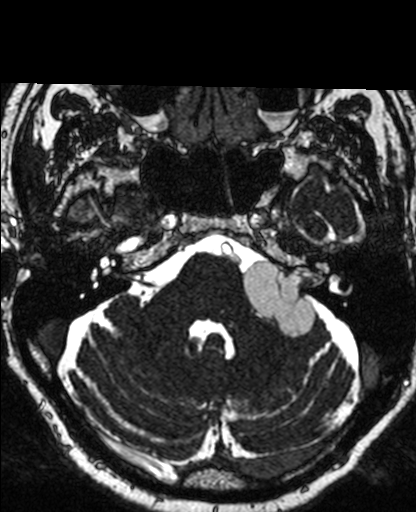
Routine clinical MRI of the inner ear region (axial, 1.5 T), male patient; right side of the patient on the left.
CISS image, slice 35/64 from the bottom; slice spacing 0.7 mm.
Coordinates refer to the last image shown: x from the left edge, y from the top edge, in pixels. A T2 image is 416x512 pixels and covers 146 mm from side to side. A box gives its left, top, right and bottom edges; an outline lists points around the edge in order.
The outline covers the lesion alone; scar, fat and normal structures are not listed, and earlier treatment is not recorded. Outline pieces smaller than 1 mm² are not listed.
Left vestibular schwannoma (acoustic neuroma): outline (255 262), (243 272), (242 278), (243 294), (255 314), (269 321), (282 336), (302 339), (316 324), (316 314), (303 296), (302 289), (319 282), (319 278), (306 272), (288 273), (279 266), (271 265), (269 261). On this slice it is 32 mm along its longest axis and 24 mm across. It is darker than the cerebrospinal fluid.
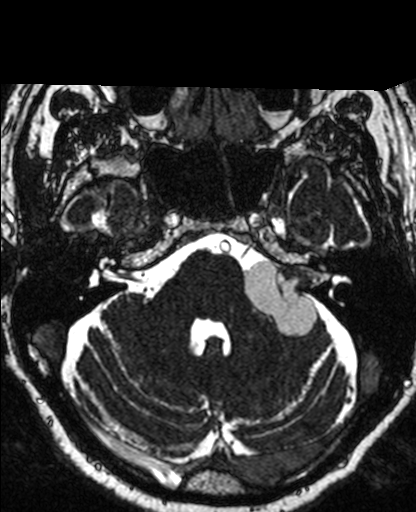
Slice 37 of 64.
Schwannoma, outline (248 268), (242 274), (242 289), (251 307), (268 317), (275 330), (285 337), (298 338), (307 334), (317 322), (318 311), (305 291), (321 282), (321 275), (284 268), (276 262), (260 262). On this slice it is 31 mm along its longest axis and 25 mm across.
Left vestibular schwannoma (acoustic neuroma), 32 x 24 mm at its widest on T2, 22 mm craniocaudally; volume 6.1 cm³.